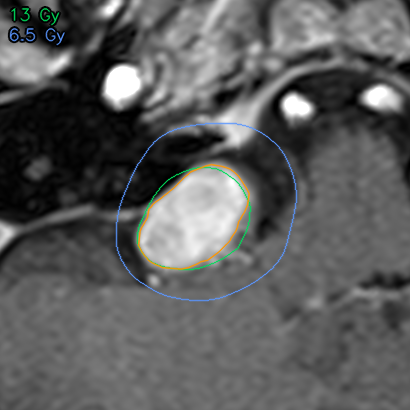
Gamma Knife treatment plan for a 51-year-old man, shown on enlarged axial MRI (56 mm across). The patient's right is on the left of the image.
Lower level, post-gadolinium T1-weighted.
FINDINGS:
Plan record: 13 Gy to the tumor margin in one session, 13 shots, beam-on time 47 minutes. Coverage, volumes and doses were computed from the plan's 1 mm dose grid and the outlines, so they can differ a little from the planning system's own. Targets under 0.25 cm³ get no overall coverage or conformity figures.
Orange: the target, a right vestibular schwannoma. Green: the 13 Gy prescription isodose line. Blue: the 6.5 Gy line, half the prescription. On this slice about 97% of the target is inside the prescription isodose.
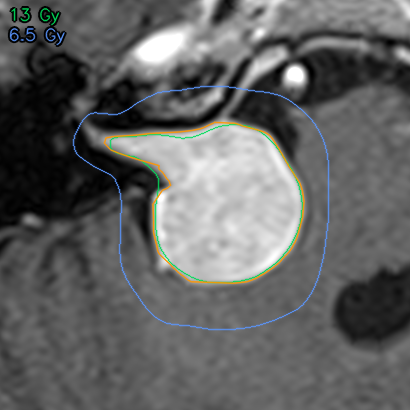
Level of the largest cross-section, post-gadolinium T1-weighted.
On this slice about 96% of the target is inside the prescription isodose.
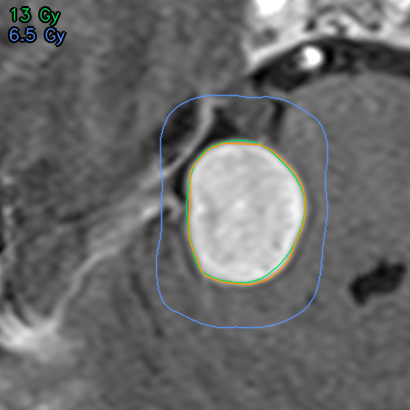
Post-gadolinium T1-weighted, upper part of the target.
On this slice about 98% of the target is inside the prescription isodose.
IMPRESSION:
The target volume is 5.7 cm³ and the prescription isodose volume is 5.8 cm³. Coverage is about 96% and selectivity about 0.95, for a Paddick conformity index of about 0.91. The gradient index is about 2.7. The maximum dose is about 29 Gy, so the prescription falls on the 46% isodose.